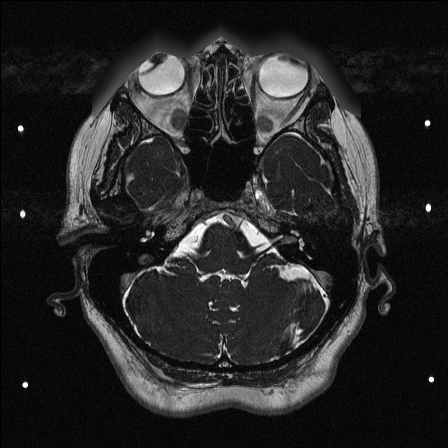
MRI through the posterior fossa, axial plane, 1.5 T. 56-year-old woman; planning study for stereotactic radiosurgery. Anterior is up and the patient's left is on the viewer's right.
High-resolution T2-weighted (CISS) image, slice 33/80 from the bottom; slice spacing 1 mm.
Findings:
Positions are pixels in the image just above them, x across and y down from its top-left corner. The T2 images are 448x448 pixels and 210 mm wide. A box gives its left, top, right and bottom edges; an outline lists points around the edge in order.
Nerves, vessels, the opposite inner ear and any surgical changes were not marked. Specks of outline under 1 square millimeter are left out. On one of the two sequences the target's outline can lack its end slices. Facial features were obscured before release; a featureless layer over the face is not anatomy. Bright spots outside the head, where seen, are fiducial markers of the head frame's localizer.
Vestibular schwannoma (acoustic neuroma) on the left, box [281, 236, 298, 244]. It measures 7.8 x 4 mm on this slice (longest diameter and the width at right angles to it).
The left cochlea: box [291, 230, 299, 236].
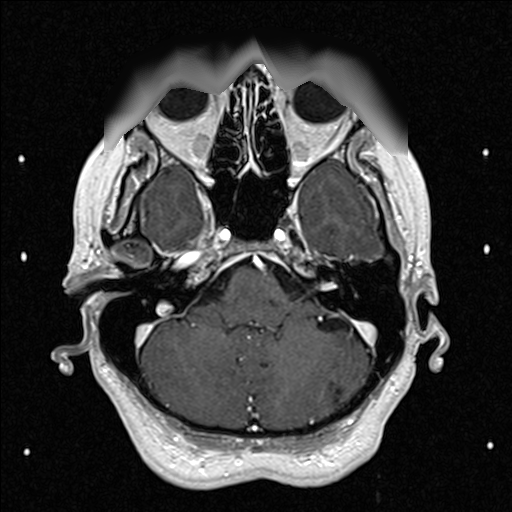
Nearly the same level, contrast-enhanced T1-weighted, slice 36/160.
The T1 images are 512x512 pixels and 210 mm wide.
The tumor on this image: box [319, 281, 338, 291]. It measures 8 x 4.2 mm on this slice (longest diameter and the width at right angles to it). It enhances and is brighter than brain.
The left cochlea: box [330, 275, 339, 281].
IMPRESSION:
Left vestibular schwannoma (acoustic neuroma), 8 x 4.2 mm at its widest on T1, 6 mm craniocaudally; volume 0.11 cm³.
Over all slices, the tumor's outline comes within 1 mm of the cochlea's.